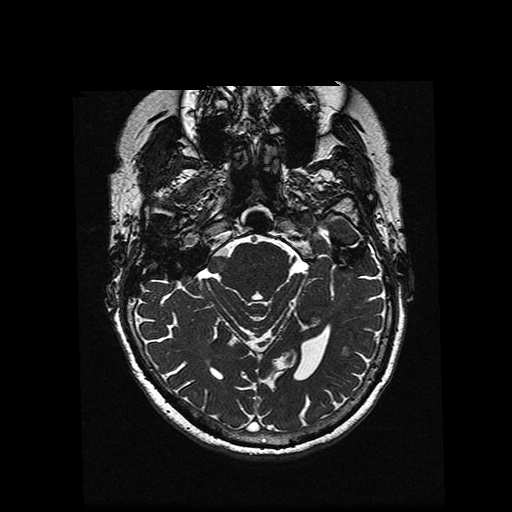
Routine MRI of the internal auditory meatuses and cerebellopontine angles, axial plane, 1.5 T, female patient. The patient's left is on the viewer's right.
FIESTA, slice 89 of 144 (counted upward, 0.4 mm apart).
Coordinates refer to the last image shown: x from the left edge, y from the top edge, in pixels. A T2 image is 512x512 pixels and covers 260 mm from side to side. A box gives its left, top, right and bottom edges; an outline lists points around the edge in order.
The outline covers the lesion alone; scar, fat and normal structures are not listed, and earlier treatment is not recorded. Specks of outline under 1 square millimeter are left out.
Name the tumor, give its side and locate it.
There is a right-sided vestibular schwannoma, outline (x=209, y=260), (x=208, y=269), (x=209, y=269), (x=210, y=273), (x=224, y=273), (x=224, y=272), (x=227, y=272), (x=230, y=269), (x=230, y=260), (x=228, y=260), (x=224, y=256), (x=213, y=256). On this slice it is 12 mm along its longest axis and 10 mm across. Compared with the bright fluid it appears gray.
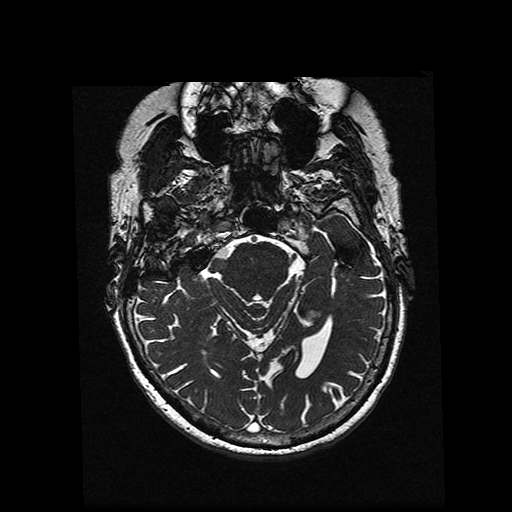
1.2 mm higher: slice 92/144.
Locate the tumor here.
Tumor: outline (x=214, y=259), (x=211, y=264), (x=211, y=267), (x=209, y=268), (x=210, y=273), (x=219, y=272), (x=219, y=273), (x=225, y=274), (x=225, y=272), (x=228, y=268), (x=228, y=260), (x=224, y=260), (x=224, y=259), (x=220, y=259), (x=220, y=258). On this slice it is 11 mm along its longest axis and 9.4 mm across.
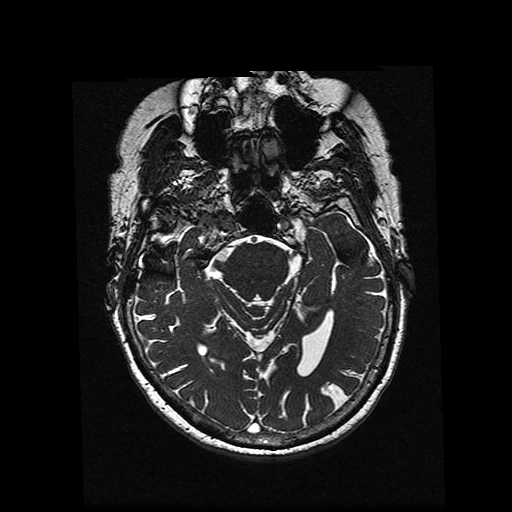
1.2 mm higher: slice 95/144.
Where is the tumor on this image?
Tumor: box x1=214, y1=262, x2=226, y2=273. On this slice it is 7.5 mm along its longest axis and 5.1 mm across.
These levels pass through the upper part of a right vestibular schwannoma that spans 14 mm from bottom to top.